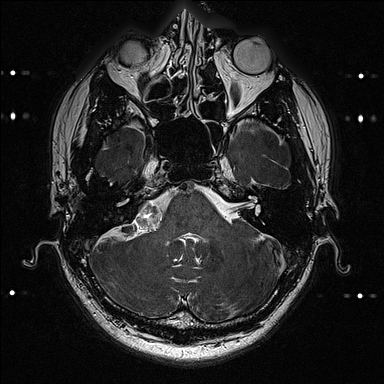
Stereotactic planning MRI (1.5 T), axial, 34-year-old male patient. Standard radiological display.
T2-weighted 3D turbo spin-echo, slice 17 of 40 (counted upward, 1.5 mm apart).
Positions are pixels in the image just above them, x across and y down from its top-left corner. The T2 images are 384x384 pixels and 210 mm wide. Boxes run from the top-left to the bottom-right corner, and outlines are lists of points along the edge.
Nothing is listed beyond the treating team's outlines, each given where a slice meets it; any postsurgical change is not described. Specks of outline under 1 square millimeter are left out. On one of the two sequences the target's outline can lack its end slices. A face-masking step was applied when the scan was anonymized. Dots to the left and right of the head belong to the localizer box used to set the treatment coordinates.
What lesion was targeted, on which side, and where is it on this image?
There is a right-sided vestibular schwannoma, outline (x=160, y=212), (x=160, y=224), (x=158, y=227), (x=155, y=231), (x=147, y=232), (x=140, y=227), (x=136, y=221), (x=137, y=216), (x=141, y=207), (x=145, y=202), (x=149, y=203), (x=157, y=207). Longest in-plane diameter 17 mm, perpendicular width 14 mm.
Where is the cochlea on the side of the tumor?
Cochlea on the right, box x1=120, y1=198, x2=129, y2=206.
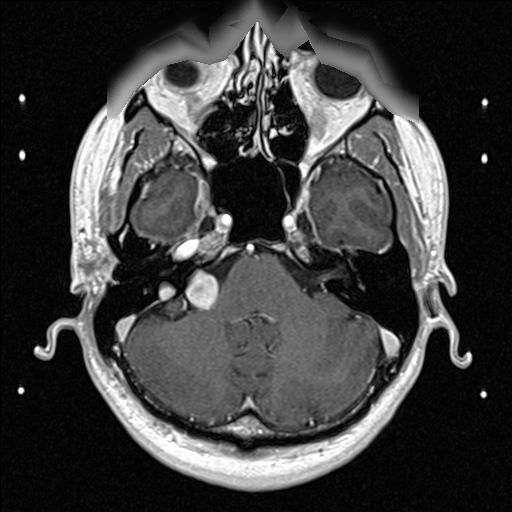
Contrast-enhanced T1-weighted 3D gradient-echo image at about the same level (slice 38 of 120).
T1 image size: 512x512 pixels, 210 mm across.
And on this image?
Tumor: outline (x=206, y=310), (x=200, y=310), (x=192, y=304), (x=185, y=293), (x=198, y=271), (x=214, y=276), (x=219, y=286), (x=218, y=296), (x=216, y=303), (x=211, y=308). Longest in-plane diameter 16 mm, perpendicular width 14 mm. The lesion enhances fairly homogeneously.
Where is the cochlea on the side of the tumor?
Cochlea on the right, box x1=164, y1=265, x2=176, y2=275.
This level passes through the lower part of the tumor, which is 15 mm tall in all.
The shortest distance from the tumor to the cochlea, over all slices, is 3.9 mm.